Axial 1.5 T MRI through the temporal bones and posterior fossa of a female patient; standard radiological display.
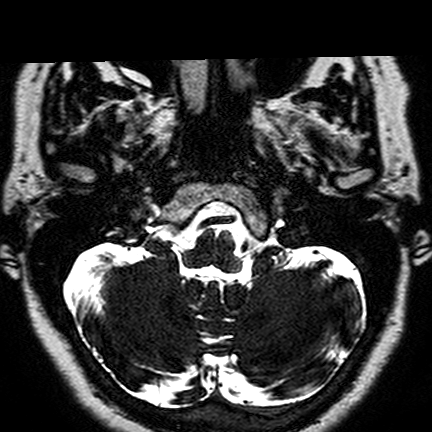
Heavily T2-weighted, slice 26 of 72 (counted upward, 0.6 mm apart).
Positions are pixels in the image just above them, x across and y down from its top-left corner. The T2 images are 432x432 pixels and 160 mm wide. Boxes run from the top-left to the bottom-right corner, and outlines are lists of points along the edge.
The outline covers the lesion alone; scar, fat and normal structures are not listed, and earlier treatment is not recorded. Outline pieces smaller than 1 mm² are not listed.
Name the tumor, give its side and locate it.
On the patient's right side there is an acoustic neuroma (vestibular schwannoma): box left=124, top=203, right=153, bottom=238. It measures 14 x 9.5 mm on this slice (longest diameter and the width at right angles to it). It is darker than the cerebrospinal fluid.
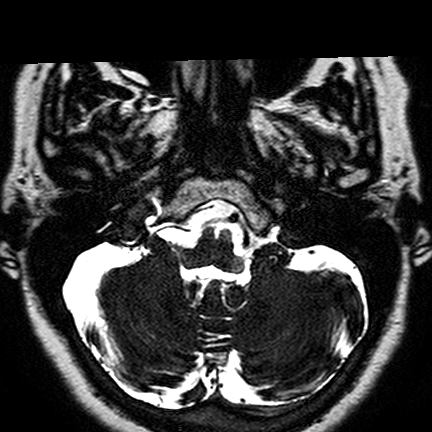
Slice 28 of 72.
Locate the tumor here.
Schwannoma, box left=121, top=198, right=156, bottom=240. It measures 17 x 10 mm on this slice (longest diameter and the width at right angles to it).
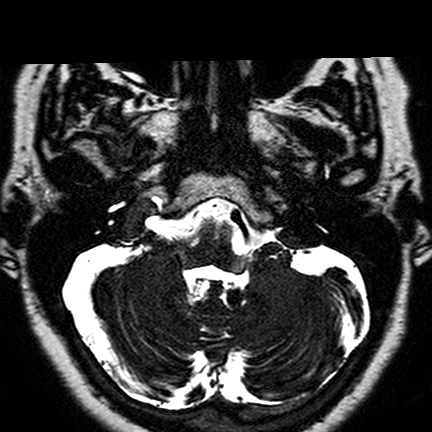
Slice 30 of 72.
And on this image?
Schwannoma, box left=123, top=198, right=158, bottom=238. It measures 17 x 10 mm on this slice (longest diameter and the width at right angles to it). Its signal is lower than that of CSF on this sequence.
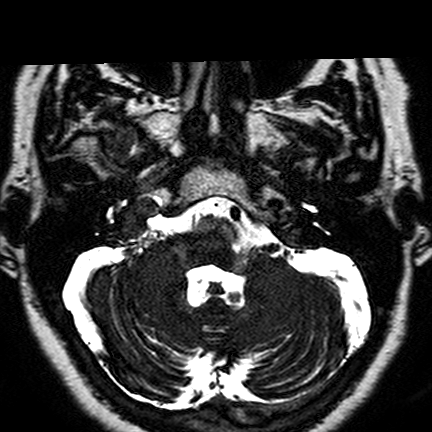
Slice 32 of 72.
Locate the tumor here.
Schwannoma, box left=120, top=198, right=158, bottom=239. It measures 18 x 11 mm on this slice (longest diameter and the width at right angles to it). Compared with the bright fluid it appears gray.
These levels pass through the lower part of a right acoustic neuroma (vestibular schwannoma) that spans 15 mm from bottom to top.